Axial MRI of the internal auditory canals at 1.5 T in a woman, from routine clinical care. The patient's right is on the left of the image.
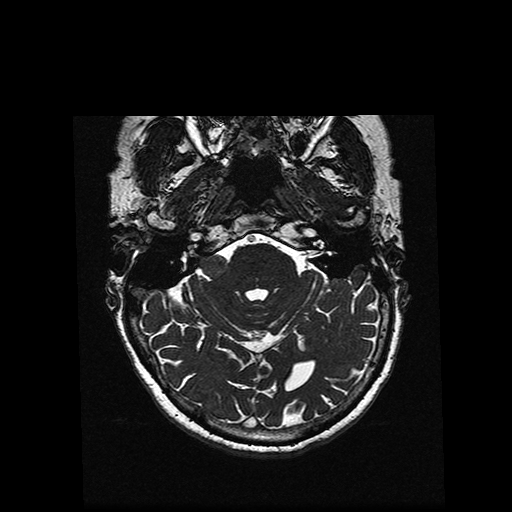
FIESTA image, slice 72/144 from the bottom; slice spacing 0.4 mm.
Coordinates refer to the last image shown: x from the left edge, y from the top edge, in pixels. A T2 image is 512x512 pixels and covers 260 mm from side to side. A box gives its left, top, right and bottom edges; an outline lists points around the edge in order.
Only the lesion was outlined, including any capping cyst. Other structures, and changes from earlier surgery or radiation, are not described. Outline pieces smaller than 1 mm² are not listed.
On the patient's right side there is a vestibular schwannoma (acoustic neuroma): outline (199 257), (199 265), (201 266), (203 273), (205 275), (207 275), (210 279), (219 280), (220 278), (224 277), (228 273), (229 266), (227 264), (227 260), (223 256), (211 255), (211 256). Longest in-plane diameter 17 mm, perpendicular width 13 mm. Its signal is lower than that of CSF on this sequence.
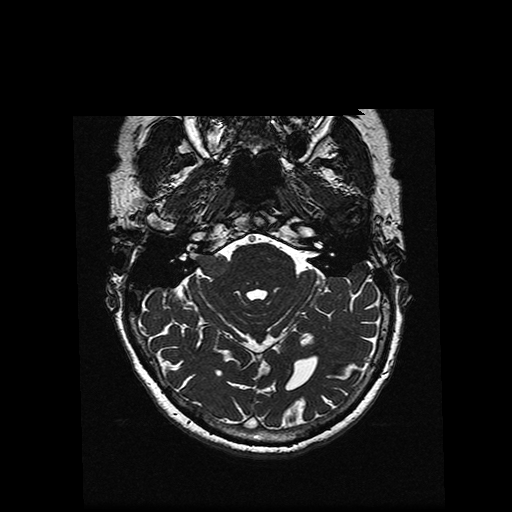
Slice 75 of 144.
The tumor on this image: outline (196 255), (195 261), (199 264), (202 273), (207 277), (210 277), (212 279), (217 279), (226 275), (230 271), (230 262), (227 261), (227 259), (223 256), (223 254), (213 253), (212 255). Longest in-plane diameter 19 mm, perpendicular width 14 mm.
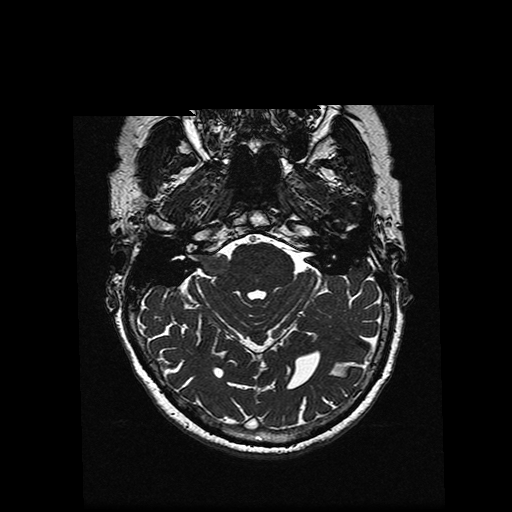
Slice 78 of 144.
The tumor on this image: outline (193 254), (193 257), (195 257), (198 261), (201 262), (203 266), (203 272), (206 275), (223 276), (223 274), (229 267), (229 262), (227 260), (226 255), (222 253), (215 253), (212 255). Longest in-plane diameter 19 mm, perpendicular width 13 mm.
These levels pass through the middle part of a right vestibular schwannoma (acoustic neuroma) that spans 14 mm from bottom to top.